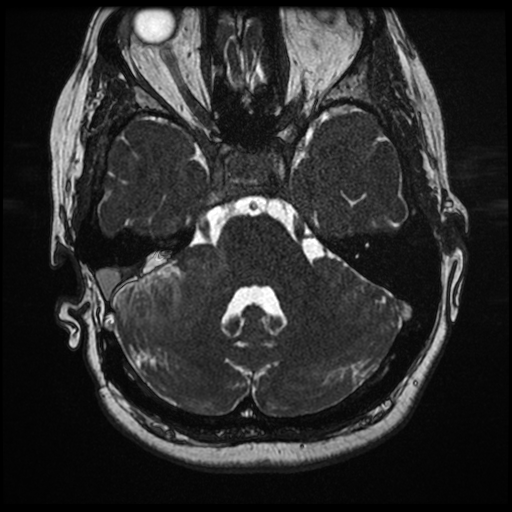
Axial MRI of the internal auditory canals at 1.5 T in a female patient, from routine clinical care. The patient's right is on the left of the image.
Heavily T2-weighted 3D FIESTA image, slice 69/116 from the bottom; slice spacing 0.5 mm.
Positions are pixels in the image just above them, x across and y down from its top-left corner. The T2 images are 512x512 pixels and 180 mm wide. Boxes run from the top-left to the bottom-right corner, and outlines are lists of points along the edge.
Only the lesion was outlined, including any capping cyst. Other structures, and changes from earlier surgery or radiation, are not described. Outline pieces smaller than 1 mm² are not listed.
Right vestibular schwannoma: outline [212,244], [184,246], [184,248], [177,255], [177,265], [182,271], [203,274], [205,272], [217,269], [217,255], [212,248]. It measures 15 x 12 mm on this slice (longest diameter and the width at right angles to it). Compared with the bright fluid it appears gray.
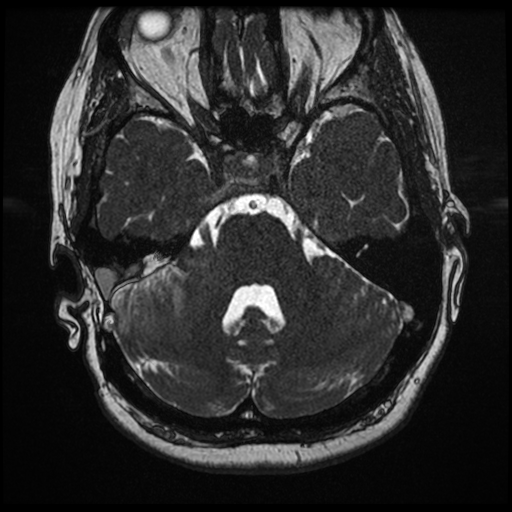
Slice 71 of 116.
The tumor on this image: outline [177,265], [179,268], [181,268], [184,271], [200,270], [205,268], [207,264], [212,264], [214,262], [215,254], [209,246], [192,248], [190,245], [186,244], [183,250], [181,251], [181,254], [177,261]. It measures 14 x 10 mm on this slice (longest diameter and the width at right angles to it).
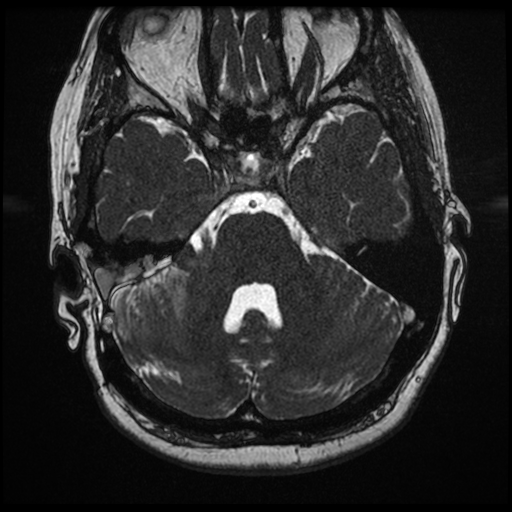
Slice 73 of 116.
The tumor on this image: outline [174,255], [174,259], [180,268], [182,268], [185,271], [192,272], [193,270], [200,268], [202,265], [209,265], [211,263], [212,250], [210,248], [204,248], [200,251], [195,251], [190,243], [185,243], [181,247], [181,249]. It measures 14 x 10 mm on this slice (longest diameter and the width at right angles to it). It is darker than the cerebrospinal fluid.
These levels pass through the upper part of the tumor, which is 18 mm tall in all.